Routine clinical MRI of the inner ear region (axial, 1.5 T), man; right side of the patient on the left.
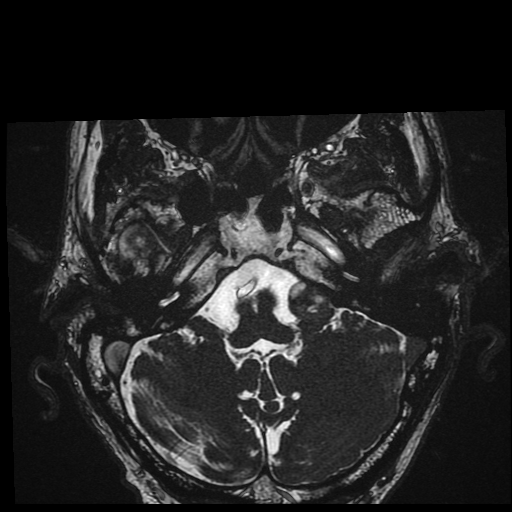
Heavily T2-weighted 3D FIESTA, slice 22 of 64 (counted upward, 0.5 mm apart).
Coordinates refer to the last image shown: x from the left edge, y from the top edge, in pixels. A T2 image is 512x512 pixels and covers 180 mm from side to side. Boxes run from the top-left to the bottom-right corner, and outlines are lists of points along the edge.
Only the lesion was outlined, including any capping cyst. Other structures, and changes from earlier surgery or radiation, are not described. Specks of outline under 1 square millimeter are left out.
There is a left-sided vestibular schwannoma, box {"x1": 288, "y1": 281, "x2": 330, "y2": 320}. On this slice it is 16 mm along its longest axis and 13 mm across. Its signal is lower than that of CSF on this sequence.
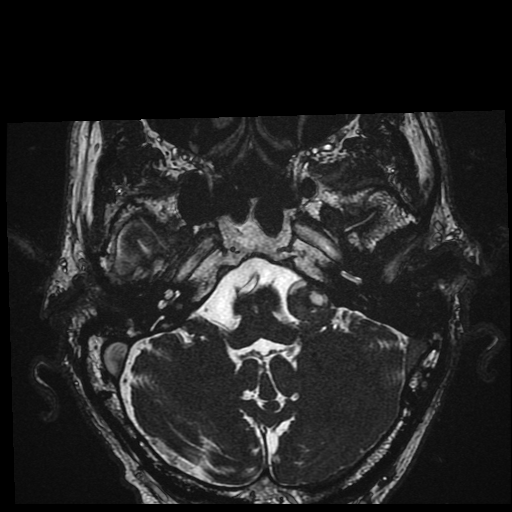
1 mm higher: slice 24/64.
The tumor on this image: box {"x1": 287, "y1": 280, "x2": 330, "y2": 324}. On this slice it is 17 mm along its longest axis and 13 mm across. Its signal is lower than that of CSF on this sequence.
These levels pass through the lower part of a left vestibular schwannoma that spans 17 mm from bottom to top.